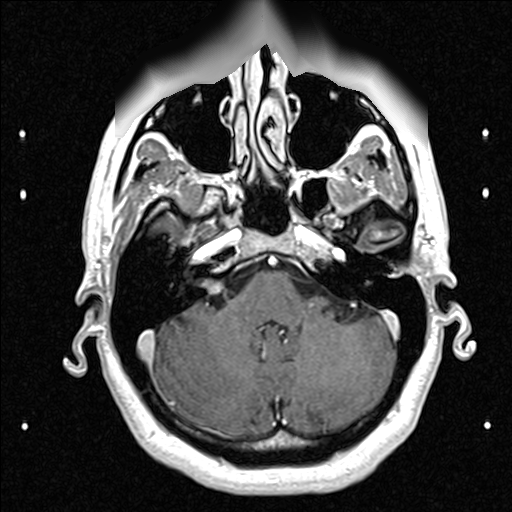
MRI through the posterior fossa, axial plane, 1.5 T. 48-year-old female patient; planning study for stereotactic radiosurgery. Anterior is up and the patient's left is on the viewer's right.
T1-weighted with contrast, slice 38 of 120 (counted upward, 1.5 mm apart).
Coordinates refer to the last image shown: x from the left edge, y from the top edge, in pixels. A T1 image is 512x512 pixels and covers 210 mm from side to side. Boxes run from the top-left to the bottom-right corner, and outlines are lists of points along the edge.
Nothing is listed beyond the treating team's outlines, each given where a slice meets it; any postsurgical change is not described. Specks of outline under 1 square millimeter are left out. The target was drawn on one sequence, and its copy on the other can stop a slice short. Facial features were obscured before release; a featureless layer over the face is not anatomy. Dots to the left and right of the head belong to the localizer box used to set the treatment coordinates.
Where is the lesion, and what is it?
There is a right-sided vestibular schwannoma (acoustic neuroma), outline (222 283), (224 287), (223 289), (221 292), (217 294), (210 294), (207 288), (201 286), (206 280). On this slice it is 9.4 mm along its longest axis and 5.8 mm across. It enhances and is brighter than brain.
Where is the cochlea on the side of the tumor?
The right cochlea: box {"x1": 182, "y1": 268, "x2": 196, "y2": 279}.
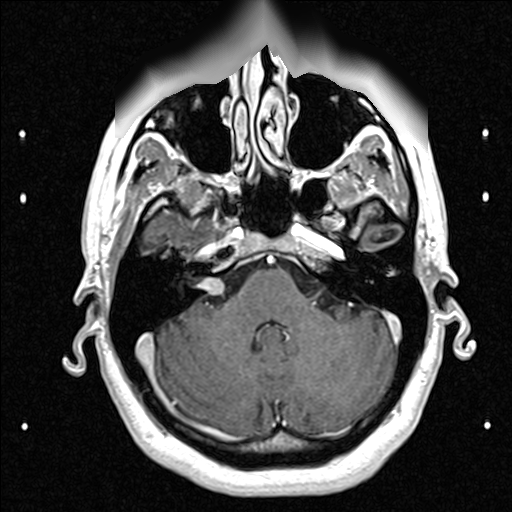
Slice 39 of 120, T1-weighted with contrast.
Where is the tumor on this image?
Tumor: outline (195 287), (197 284), (207 277), (219 278), (225 286), (223 295), (216 295), (209 294), (207 291). On this slice it is 12 mm along its longest axis and 7.5 mm across. It enhances strongly and fairly evenly.
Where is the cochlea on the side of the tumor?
The right cochlea: box {"x1": 182, "y1": 270, "x2": 195, "y2": 279}.
Right vestibular schwannoma (acoustic neuroma), 12 x 7.5 mm at its widest on T1, 9 mm craniocaudally; volume 0.30 cm³.
At their closest over all slices, the outlines of the tumor and the cochlea are 3.9 mm apart.